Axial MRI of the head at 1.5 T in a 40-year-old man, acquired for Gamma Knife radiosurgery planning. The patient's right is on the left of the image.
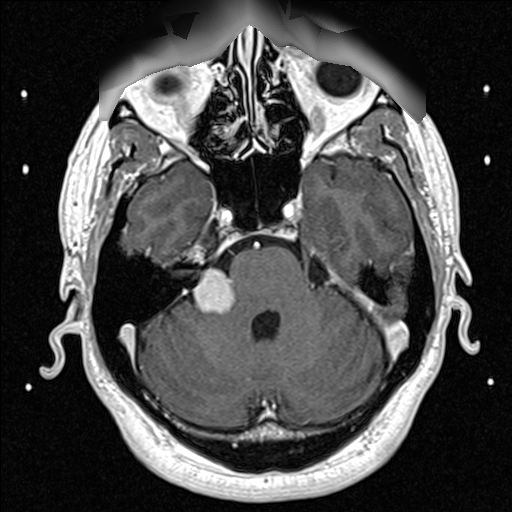
Post-gadolinium T1-weighted image, slice 43/120 from the bottom; slice spacing 1.5 mm.
Findings:
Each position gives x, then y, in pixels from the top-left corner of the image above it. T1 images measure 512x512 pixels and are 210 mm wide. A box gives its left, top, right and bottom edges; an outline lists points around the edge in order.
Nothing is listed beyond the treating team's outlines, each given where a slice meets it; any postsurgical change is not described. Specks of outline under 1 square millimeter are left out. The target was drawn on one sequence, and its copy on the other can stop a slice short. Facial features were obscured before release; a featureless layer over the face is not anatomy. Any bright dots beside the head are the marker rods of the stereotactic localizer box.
Vestibular schwannoma on the right, outline (202,272), (210,269), (216,270), (225,274), (235,294), (235,300), (229,311), (222,314), (216,312), (203,312), (197,307), (194,295). On this slice it is 19 mm along its longest axis and 17 mm across. The lesion enhances fairly homogeneously.
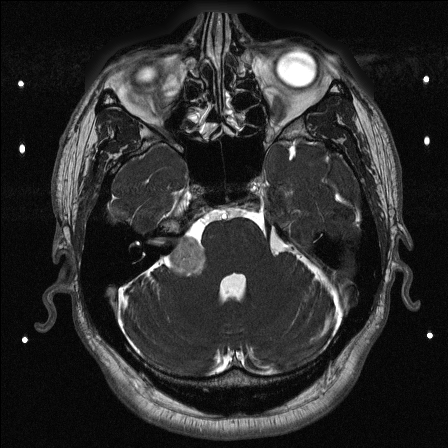
High-resolution T2-weighted (CISS) image at about the same level (slice 17 of 80).
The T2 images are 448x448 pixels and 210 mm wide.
The tumor on this image: outline (200,274), (193,277), (176,274), (172,269), (170,259), (174,239), (180,237), (188,237), (197,242), (205,257), (207,263). On this slice it is 21 mm along its longest axis and 17 mm across. Compared with the bright fluid it appears gray.
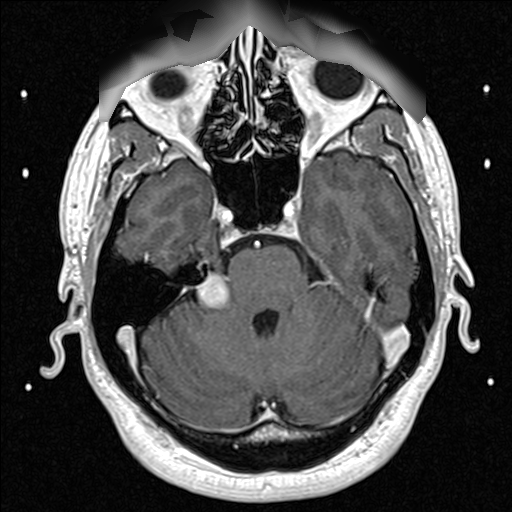
Post-gadolinium T1-weighted, one slice higher (44/120).
The tumor on this image: outline (209,307), (199,300), (198,293), (199,288), (209,274), (218,275), (221,276), (229,289), (229,300), (225,306), (221,308). On this slice it is 15 mm along its longest axis and 13 mm across.
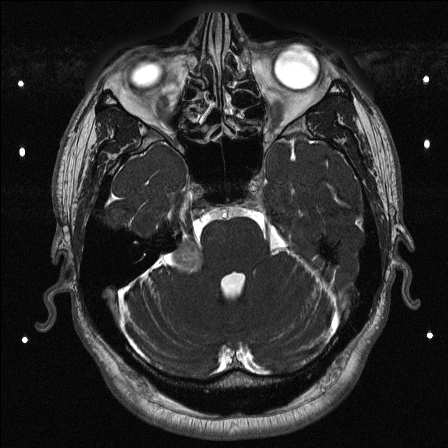
High-resolution T2-weighted (CISS) image at about the same level (slice 18 of 80).
The tumor on this image: outline (201,264), (198,270), (193,272), (180,270), (174,265), (172,259), (173,254), (181,241), (191,241), (194,243), (202,256). On this slice it is 16 mm along its longest axis and 14 mm across. It is darker than the cerebrospinal fluid.
Summary:
These levels pass through the upper part of a right vestibular schwannoma that spans 16 mm from bottom to top.